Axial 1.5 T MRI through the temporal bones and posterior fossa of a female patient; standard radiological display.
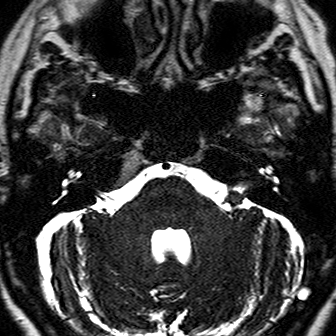
High-resolution T2-weighted (DRIVE), slice 17 of 40 (counted upward, 0.7 mm apart).
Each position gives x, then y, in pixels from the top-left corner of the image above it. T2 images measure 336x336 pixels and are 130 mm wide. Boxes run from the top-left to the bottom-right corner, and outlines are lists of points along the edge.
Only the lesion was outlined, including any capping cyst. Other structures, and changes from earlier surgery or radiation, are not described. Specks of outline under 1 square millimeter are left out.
Left acoustic neuroma (vestibular schwannoma): outline (231 190), (226 198), (226 201), (231 203), (231 207), (235 207), (237 204), (242 203), (242 201), (244 199), (244 195), (241 195), (237 191). Longest in-plane diameter 7.3 mm, perpendicular width 6.7 mm. It is darker than the cerebrospinal fluid.
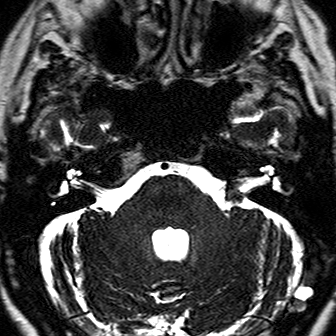
Slice 19 of 40, 1.4 mm higher.
Schwannoma, outline (226 185), (225 199), (227 201), (232 201), (234 204), (236 204), (237 202), (242 203), (243 202), (243 195), (241 194), (240 191), (237 190), (237 185), (236 184). Longest in-plane diameter 9.2 mm, perpendicular width 7 mm. Its signal is lower than that of CSF on this sequence.
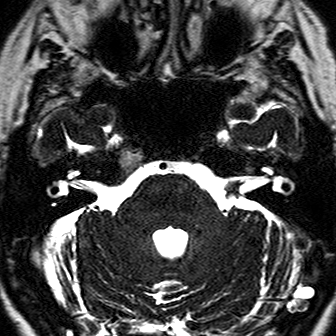
Slice 21 of 40, 1.4 mm higher.
Schwannoma, box {"x1": 227, "y1": 182, "x2": 240, "y2": 196}. Longest in-plane diameter 6.5 mm, perpendicular width 6.2 mm.
These levels pass through the middle part of a left acoustic neuroma (vestibular schwannoma) that spans 9.1 mm from bottom to top.